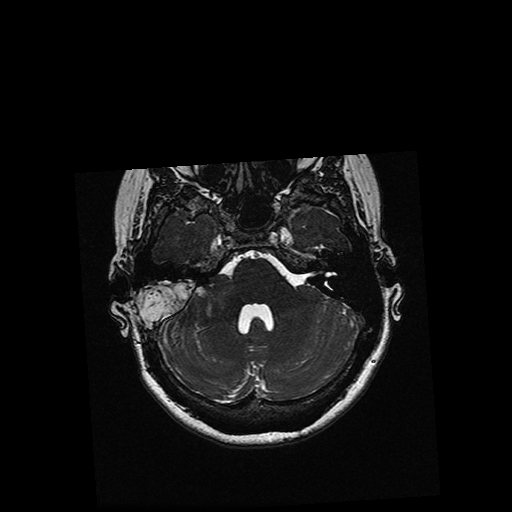
Axial MRI of the internal auditory canals at 1.5 T in a female patient, from routine clinical care. The patient's right is on the left of the image.
High-resolution T2-weighted (FIESTA), slice 79 of 164 (counted upward, 0.4 mm apart).
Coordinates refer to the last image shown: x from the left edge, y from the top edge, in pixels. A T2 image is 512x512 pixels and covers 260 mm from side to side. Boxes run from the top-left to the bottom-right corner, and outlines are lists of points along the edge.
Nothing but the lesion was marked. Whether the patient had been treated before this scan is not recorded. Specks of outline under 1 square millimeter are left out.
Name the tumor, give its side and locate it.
Right acoustic neuroma (vestibular schwannoma): outline (x=231, y=279), (x=226, y=274), (x=218, y=274), (x=218, y=275), (x=212, y=276), (x=208, y=281), (x=205, y=282), (x=204, y=289), (x=206, y=292), (x=211, y=292), (x=211, y=293), (x=222, y=291), (x=222, y=290), (x=226, y=289), (x=228, y=286), (x=230, y=286). It measures 14 x 8.8 mm on this slice (longest diameter and the width at right angles to it). Compared with the bright fluid it appears gray.
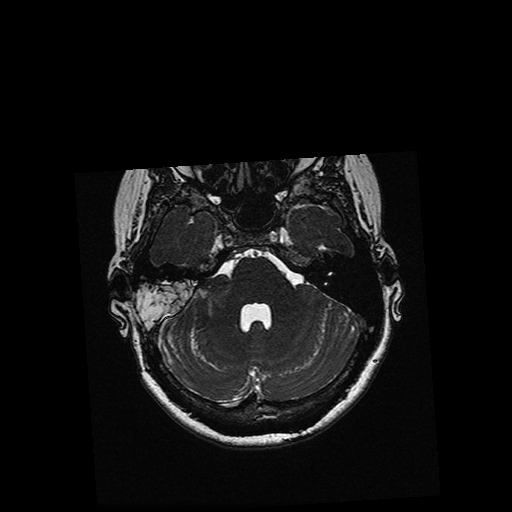
Slice 82 of 164, 1.2 mm higher.
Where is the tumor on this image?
Tumor: outline (x=233, y=284), (x=227, y=275), (x=221, y=274), (x=215, y=278), (x=210, y=278), (x=206, y=280), (x=202, y=286), (x=203, y=288), (x=206, y=289), (x=207, y=292), (x=210, y=291), (x=224, y=292), (x=225, y=290), (x=228, y=290), (x=228, y=288), (x=230, y=288). It measures 16 x 9.1 mm on this slice (longest diameter and the width at right angles to it). Compared with the bright fluid it appears gray.
These levels pass through the middle part of a right acoustic neuroma (vestibular schwannoma) that spans 15 mm from bottom to top.